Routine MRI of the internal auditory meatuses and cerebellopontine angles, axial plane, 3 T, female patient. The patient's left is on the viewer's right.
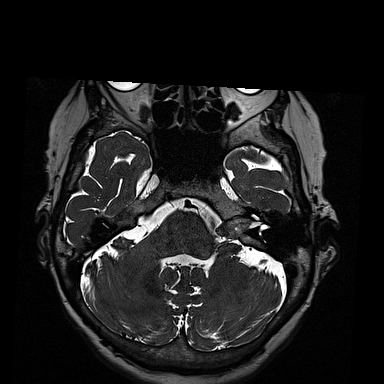
Heavily T2-weighted, slice 32 of 60 (counted upward, 0.5 mm apart).
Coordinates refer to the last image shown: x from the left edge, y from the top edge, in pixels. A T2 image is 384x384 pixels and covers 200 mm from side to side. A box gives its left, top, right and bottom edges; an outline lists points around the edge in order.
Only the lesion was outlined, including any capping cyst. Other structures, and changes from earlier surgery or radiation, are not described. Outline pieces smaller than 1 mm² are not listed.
On the patient's left side there is a vestibular schwannoma (acoustic neuroma): outline (x=251, y=220), (x=250, y=219), (x=233, y=219), (x=233, y=220), (x=229, y=220), (x=229, y=221), (x=223, y=223), (x=221, y=226), (x=219, y=226), (x=216, y=229), (x=216, y=232), (x=217, y=232), (x=217, y=234), (x=222, y=235), (x=226, y=238), (x=237, y=239), (x=247, y=230), (x=248, y=226), (x=251, y=223). On this slice it is 19 mm along its longest axis and 11 mm across. Its signal is lower than that of CSF on this sequence.
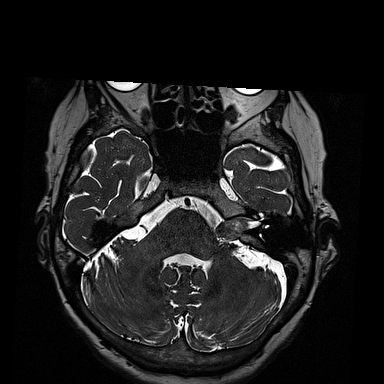
Slice 34 of 60.
Schwannoma, outline (x=246, y=219), (x=234, y=218), (x=234, y=219), (x=230, y=219), (x=224, y=223), (x=220, y=223), (x=216, y=227), (x=216, y=234), (x=219, y=237), (x=222, y=237), (x=223, y=239), (x=226, y=239), (x=226, y=240), (x=235, y=240), (x=242, y=234), (x=242, y=232), (x=245, y=232), (x=247, y=230), (x=248, y=223), (x=247, y=223). On this slice it is 18 mm along its longest axis and 11 mm across. Compared with the bright fluid it appears gray.
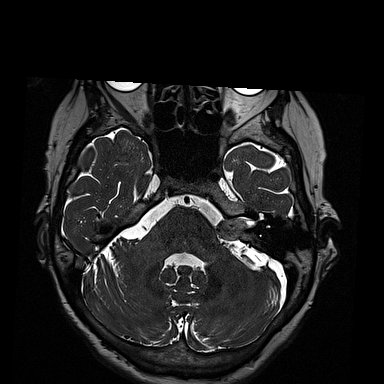
Slice 36 of 60.
Schwannoma, outline (x=247, y=224), (x=240, y=219), (x=224, y=220), (x=224, y=221), (x=220, y=221), (x=217, y=224), (x=216, y=231), (x=217, y=231), (x=218, y=236), (x=221, y=237), (x=222, y=239), (x=227, y=240), (x=227, y=241), (x=234, y=241), (x=234, y=240), (x=237, y=240), (x=242, y=235), (x=242, y=232), (x=247, y=229). On this slice it is 16 mm along its longest axis and 12 mm across.
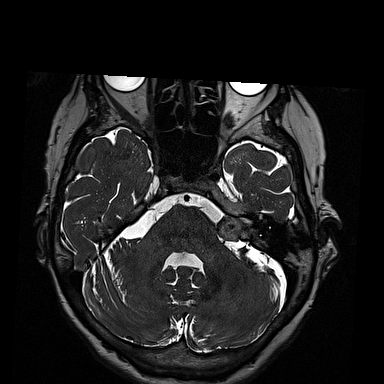
Slice 38 of 60.
Schwannoma, outline (x=223, y=217), (x=221, y=221), (x=217, y=223), (x=216, y=231), (x=218, y=235), (x=223, y=240), (x=236, y=241), (x=241, y=232), (x=243, y=232), (x=243, y=230), (x=247, y=228), (x=247, y=224), (x=245, y=224), (x=240, y=219), (x=232, y=217). On this slice it is 16 mm along its longest axis and 14 mm across.
These levels pass through the middle part of the tumor, which is 14 mm tall in all.